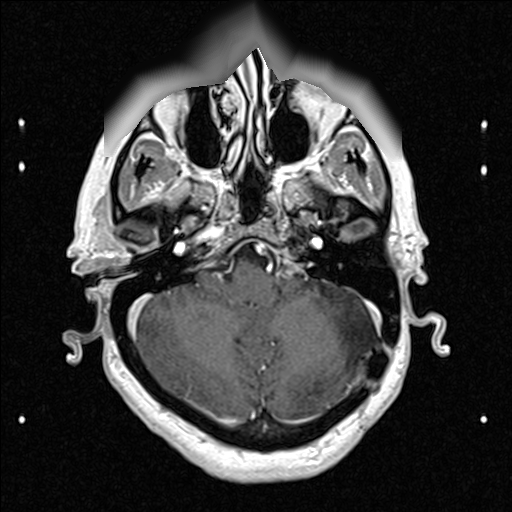
62-year-old female patient. Axial 1.5 T MRI through the skull base and posterior fossa, done to plan Gamma Knife treatment; right side of the patient on the left.
Post-gadolinium T1-weighted image, slice 35/120 from the bottom; slice spacing 1.5 mm.
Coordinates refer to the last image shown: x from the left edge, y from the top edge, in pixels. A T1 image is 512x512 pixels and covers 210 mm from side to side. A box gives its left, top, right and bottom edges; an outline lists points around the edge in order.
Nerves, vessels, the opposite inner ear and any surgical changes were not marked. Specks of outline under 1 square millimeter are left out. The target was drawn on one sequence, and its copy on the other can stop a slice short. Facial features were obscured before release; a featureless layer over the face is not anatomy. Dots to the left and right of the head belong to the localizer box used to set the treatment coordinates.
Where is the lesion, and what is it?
Left vestibular schwannoma: box (x1=286 y1=265 x2=299 y2=276). Longest in-plane diameter 5.7 mm, perpendicular width 4.1 mm. It is bright after contrast. This slice clips the lower edge of the tumor.
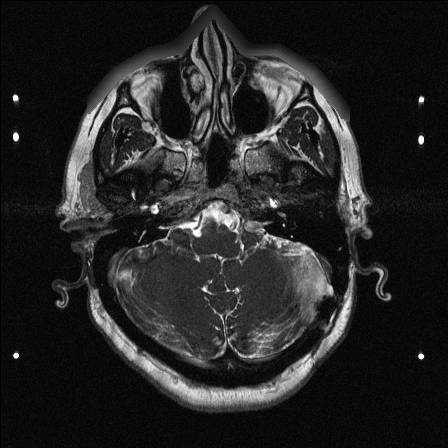
Nearly the same level, high-resolution T2-weighted (CISS), slice 29/80.
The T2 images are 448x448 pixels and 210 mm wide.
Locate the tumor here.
The tumor on this image: box (x1=246 y1=222 x2=259 y2=232). Longest in-plane diameter 5.9 mm, perpendicular width 4.2 mm.
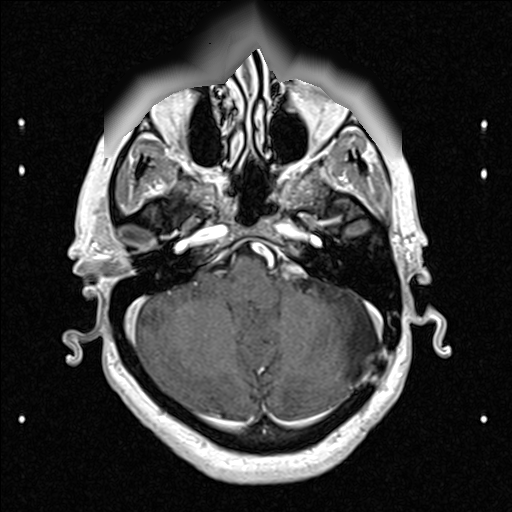
Slice 36 of 120, post-gadolinium T1-weighted.
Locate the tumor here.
The tumor on this image: box (x1=282 y1=264 x2=305 y2=279). Longest in-plane diameter 9.4 mm, perpendicular width 5.8 mm. It enhances unevenly, with darker areas inside.
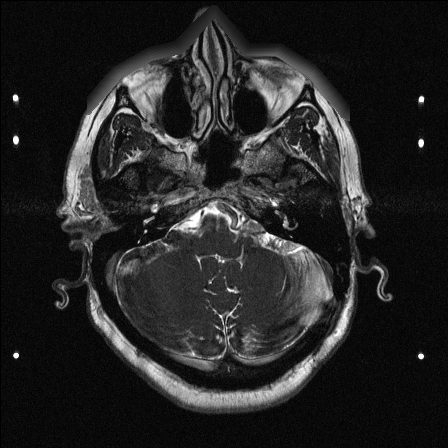
Nearly the same level, high-resolution T2-weighted (CISS), slice 30/80.
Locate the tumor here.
The tumor on this image: box (x1=244 y1=221 x2=264 y2=235). Longest in-plane diameter 9.5 mm, perpendicular width 6.4 mm. It is darker than the cerebrospinal fluid.
These levels pass through the lower part of the tumor, which is 15 mm tall in all.